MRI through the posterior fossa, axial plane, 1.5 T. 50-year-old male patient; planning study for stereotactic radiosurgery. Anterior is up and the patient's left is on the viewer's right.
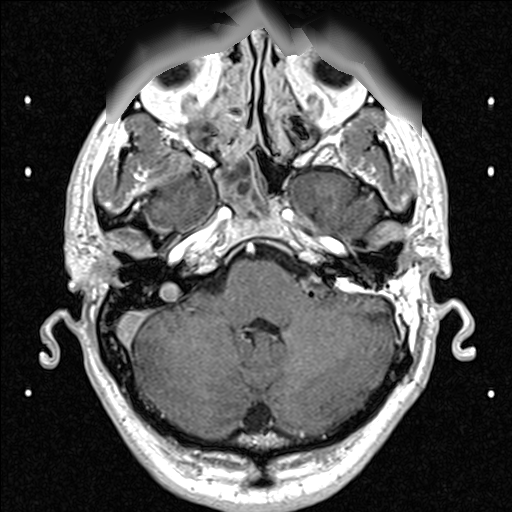
Slice 32 of 120, T1-weighted with contrast (1.5 mm spacing, numbered from below).
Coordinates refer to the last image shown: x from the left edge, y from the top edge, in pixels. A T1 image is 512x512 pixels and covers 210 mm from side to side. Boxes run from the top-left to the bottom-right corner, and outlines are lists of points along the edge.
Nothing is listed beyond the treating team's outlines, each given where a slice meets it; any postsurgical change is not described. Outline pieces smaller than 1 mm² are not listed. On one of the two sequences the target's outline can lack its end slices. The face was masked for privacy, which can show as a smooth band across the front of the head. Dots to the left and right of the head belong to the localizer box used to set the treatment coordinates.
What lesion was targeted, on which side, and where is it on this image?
On the patient's left side there is a vestibular schwannoma: box (x1=300 y1=273 x2=322 y2=292). On this slice it is 9.1 mm along its longest axis and 7.4 mm across. This slice clips the lower edge of the tumor.
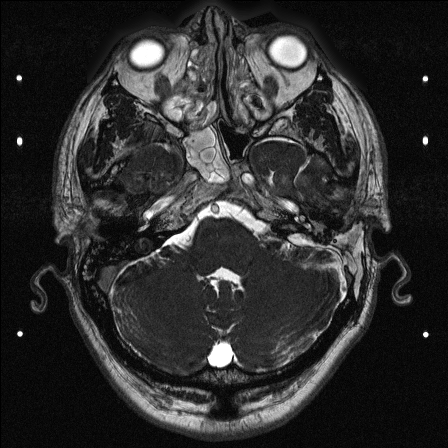
High-resolution T2-weighted (CISS) image at about the same level (slice 24 of 80).
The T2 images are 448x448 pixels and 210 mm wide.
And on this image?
Schwannoma, box (x1=258 y1=227 x2=280 y2=246). On this slice it is 10 mm along its longest axis and 8.2 mm across. Its signal is lower than that of CSF on this sequence.
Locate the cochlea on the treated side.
Left cochlea: box (x1=294 y1=215 x2=305 y2=223).
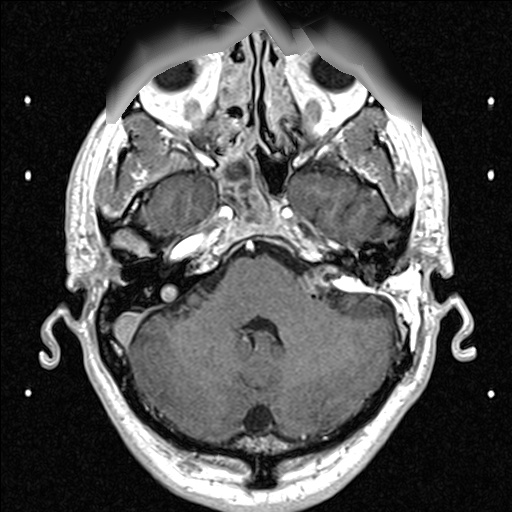
Slice 33 of 120, T1-weighted with contrast.
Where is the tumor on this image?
Schwannoma, box (x1=298 y1=265 x2=338 y2=294). On this slice it is 17 mm along its longest axis and 11 mm across. It enhances unevenly, with darker areas inside.
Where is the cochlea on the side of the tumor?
Left cochlea: box (x1=341 y1=257 x2=355 y2=266).
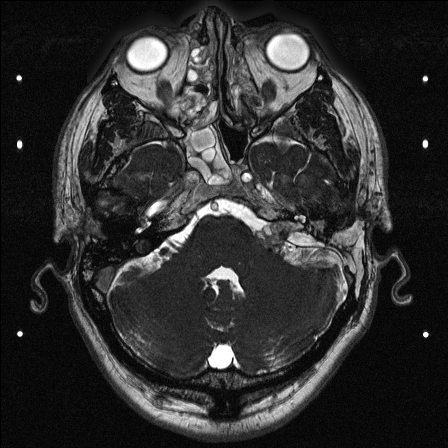
High-resolution T2-weighted (CISS) image at about the same level (slice 25 of 80).
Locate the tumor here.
Schwannoma, box (x1=256 y1=222 x2=292 y2=248). On this slice it is 17 mm along its longest axis and 11 mm across.
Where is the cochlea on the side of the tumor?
Left cochlea: box (x1=294 y1=214 x2=306 y2=223).
These levels pass through the lower part of the tumor, which is 15 mm tall in all.
At their closest over all slices, the outlines of the tumor and the cochlea are 2.7 mm apart.